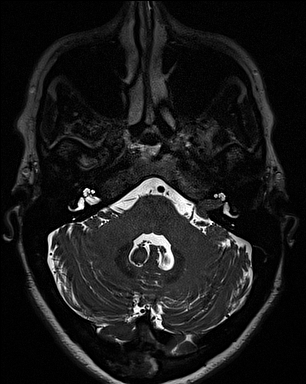
Axial MRI of the internal auditory canals at 3 T in a woman, from routine clinical care. The patient's right is on the left of the image.
T2-weighted 3D SPACE, slice 25 of 60 (counted upward, 0.5 mm apart).
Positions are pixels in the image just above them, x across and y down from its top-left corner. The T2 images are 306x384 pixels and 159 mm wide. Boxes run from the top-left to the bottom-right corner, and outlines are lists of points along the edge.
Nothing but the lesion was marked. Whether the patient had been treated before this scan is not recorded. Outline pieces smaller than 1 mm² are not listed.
On the patient's left side there is a vestibular schwannoma: outline [222, 200], [205, 199], [198, 201], [198, 204], [196, 206], [197, 215], [202, 219], [207, 219], [208, 211], [214, 208], [219, 208], [224, 206]. It measures 15 x 10 mm on this slice (longest diameter and the width at right angles to it). Its signal is lower than that of CSF on this sequence.
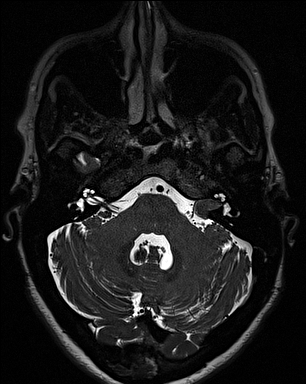
1 mm higher: slice 27/60.
The tumor on this image: outline [222, 205], [220, 205], [220, 203], [218, 203], [217, 201], [215, 201], [213, 199], [197, 200], [193, 205], [193, 212], [195, 215], [199, 216], [199, 218], [206, 219], [206, 213], [209, 210], [217, 209]. It measures 16 x 11 mm on this slice (longest diameter and the width at right angles to it). It is darker than the cerebrospinal fluid.
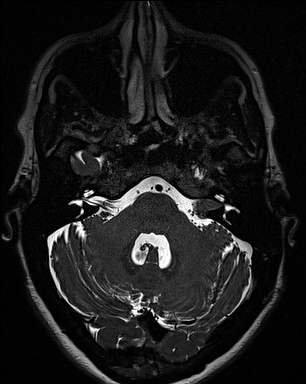
1 mm higher: slice 29/60.
The tumor on this image: outline [193, 211], [195, 216], [199, 217], [200, 219], [205, 219], [205, 214], [208, 211], [220, 208], [222, 204], [210, 199], [199, 199], [193, 202]. It measures 16 x 11 mm on this slice (longest diameter and the width at right angles to it).
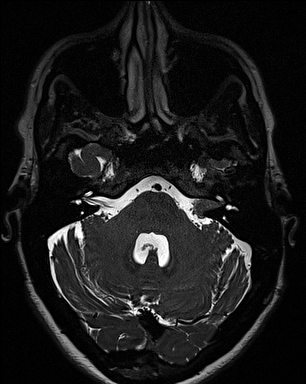
1 mm higher: slice 31/60.
The tumor on this image: outline [193, 211], [198, 216], [198, 218], [203, 218], [203, 212], [204, 212], [204, 210], [215, 209], [217, 207], [220, 207], [221, 204], [219, 204], [215, 201], [209, 201], [206, 199], [201, 199], [201, 200], [197, 200], [193, 203]. It measures 15 x 9.8 mm on this slice (longest diameter and the width at right angles to it).
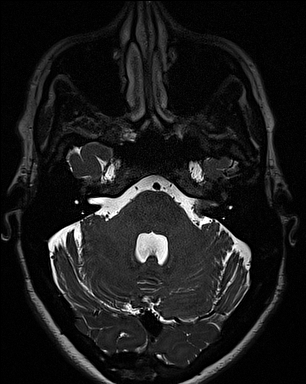
1 mm higher: slice 33/60.
The tumor on this image: outline [194, 211], [195, 211], [195, 214], [197, 214], [198, 217], [202, 217], [202, 210], [204, 210], [205, 208], [217, 206], [217, 203], [209, 202], [206, 200], [198, 200], [194, 205]. It measures 13 x 8.8 mm on this slice (longest diameter and the width at right angles to it). Its signal is lower than that of CSF on this sequence.
Left vestibular schwannoma, 16 x 11 mm at its widest on T2, 7 mm craniocaudally; volume 0.47 cm³.